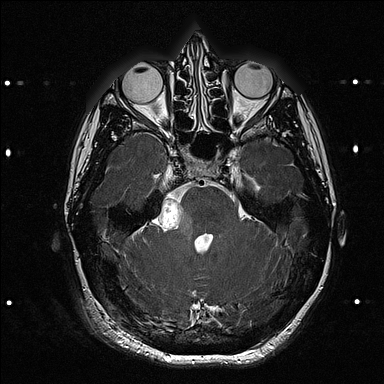
Axial MRI of the head at 1.5 T in a 39-year-old woman, acquired for Gamma Knife radiosurgery planning. The patient's right is on the left of the image.
Thin-slice T2-weighted TSE image, slice 23/40 from the bottom; slice spacing 1.5 mm.
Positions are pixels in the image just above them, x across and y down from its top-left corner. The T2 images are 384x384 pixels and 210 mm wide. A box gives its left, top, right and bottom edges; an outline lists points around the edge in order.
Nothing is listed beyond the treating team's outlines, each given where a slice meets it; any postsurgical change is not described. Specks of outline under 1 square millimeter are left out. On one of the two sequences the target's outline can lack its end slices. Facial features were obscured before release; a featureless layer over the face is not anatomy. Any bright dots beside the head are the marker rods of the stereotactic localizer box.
On the patient's right side there is a vestibular schwannoma (acoustic neuroma): outline (169 197), (176 201), (182 208), (182 212), (181 216), (177 226), (172 228), (167 229), (164 228), (161 225), (158 217), (164 198). It measures 18 x 13 mm on this slice (longest diameter and the width at right angles to it).
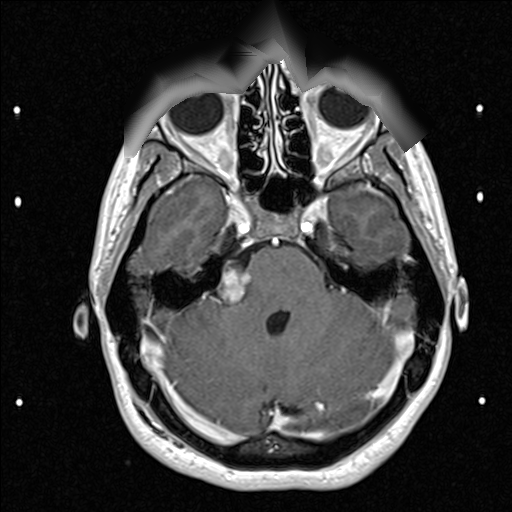
The matching contrast-enhanced T1-weighted 3D gradient-echo slice (42 of 120).
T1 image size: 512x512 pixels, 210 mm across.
The tumor on this image: outline (238 262), (250 277), (250 284), (242 300), (230 305), (225 304), (219 296), (217 288), (221 280), (223 267), (226 261), (233 260). It measures 18 x 14 mm on this slice (longest diameter and the width at right angles to it). The enhancement is patchy, and part of the lesion stays darker.
This level passes through the upper part of the tumor, which is 27 mm tall in all.